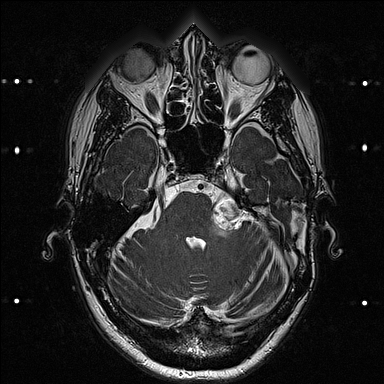
Stereotactic planning MRI (1.5 T), axial, 65-year-old female patient. Standard radiological display.
T2-weighted 3D turbo spin-echo image, slice 19/40 from the bottom; slice spacing 1.5 mm.
FINDINGS:
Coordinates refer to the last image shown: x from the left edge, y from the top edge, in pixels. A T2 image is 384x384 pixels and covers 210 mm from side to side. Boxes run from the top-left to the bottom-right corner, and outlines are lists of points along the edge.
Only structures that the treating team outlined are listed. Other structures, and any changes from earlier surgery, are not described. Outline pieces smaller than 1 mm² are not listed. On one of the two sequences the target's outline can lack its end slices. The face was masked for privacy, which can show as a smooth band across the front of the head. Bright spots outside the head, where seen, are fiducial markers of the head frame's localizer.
There is a left-sided vestibular schwannoma (acoustic neuroma), outline (240,212), (240,217), (236,221), (234,228), (228,231), (224,230), (218,225), (212,217), (213,210), (215,206), (227,200), (235,202), (238,206). It measures 17 x 15 mm on this slice (longest diameter and the width at right angles to it).
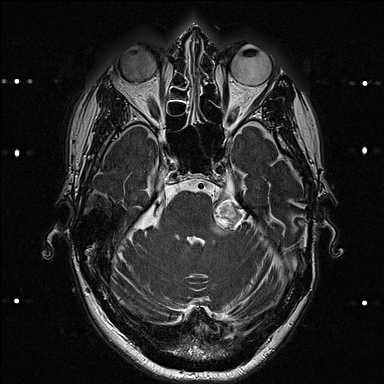
Slice 20 of 40, T2-weighted 3D turbo spin-echo.
Tumor: outline (242,214), (240,220), (232,229), (228,231), (224,230), (217,224), (213,216), (214,212), (216,207), (225,201), (233,202), (238,206). It measures 16 x 16 mm on this slice (longest diameter and the width at right angles to it).
Summary:
These levels pass through the upper part of the tumor, which is 24 mm tall in all.